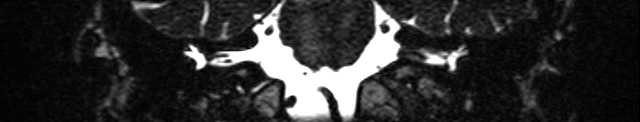
Routine MRI of the internal auditory meatuses and cerebellopontine angles, coronal plane, 1.5 T, man. The patient's left is on the viewer's right. The slices were reformatted from a 3D acquisition.
Thin-slice T2-weighted, slice 44 of 88 (counted from the front, 0.6 mm apart).
Findings:
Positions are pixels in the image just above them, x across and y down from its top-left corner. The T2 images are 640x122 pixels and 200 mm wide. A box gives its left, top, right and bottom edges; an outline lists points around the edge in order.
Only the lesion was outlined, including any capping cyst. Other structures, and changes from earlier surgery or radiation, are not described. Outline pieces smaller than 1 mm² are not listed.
Vestibular schwannoma on the left, outline (397 53), (399 59), (408 59), (410 61), (415 61), (415 62), (420 62), (420 63), (422 63), (423 61), (426 60), (425 55), (423 55), (421 53), (421 49), (401 47), (401 49). Longest in-plane diameter 9.3 mm, perpendicular width 4.6 mm.
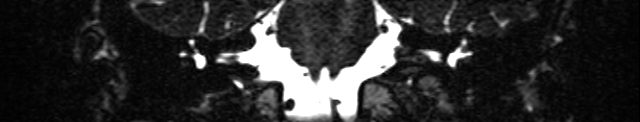
1.2 mm further back: slice 46/88.
The tumor on this image: outline (394 48), (395 57), (396 57), (397 61), (404 61), (406 63), (431 63), (429 57), (422 53), (421 48), (415 48), (412 46), (400 46), (400 47). Longest in-plane diameter 12 mm, perpendicular width 6.5 mm. It is darker than the cerebrospinal fluid.
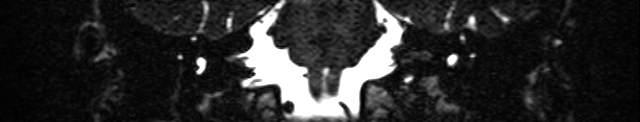
1.2 mm further back: slice 48/88.
The tumor on this image: outline (391 49), (391 51), (393 53), (394 61), (398 64), (430 63), (430 57), (423 54), (421 52), (421 48), (416 48), (414 46), (408 46), (406 44), (401 44), (401 45). Longest in-plane diameter 13 mm, perpendicular width 7.1 mm. Its signal is lower than that of CSF on this sequence.
Summary:
These levels pass through the front part of a left vestibular schwannoma that spans 9 mm from front to back.